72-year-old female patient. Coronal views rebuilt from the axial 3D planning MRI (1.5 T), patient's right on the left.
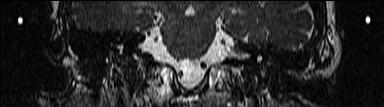
Thin-slice T2-weighted TSE, coronal plane.
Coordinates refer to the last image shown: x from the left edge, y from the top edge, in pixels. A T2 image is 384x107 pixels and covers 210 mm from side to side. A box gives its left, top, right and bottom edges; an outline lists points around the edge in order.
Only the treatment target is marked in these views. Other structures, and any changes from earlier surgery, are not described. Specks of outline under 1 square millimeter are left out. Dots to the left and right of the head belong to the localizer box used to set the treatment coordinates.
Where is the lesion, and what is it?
On the patient's left side there is a vestibular schwannoma (acoustic neuroma): box {"left": 218, "top": 46, "right": 247, "bottom": 59}. It measures 16 mm from side to side and 7.1 mm from top to bottom in this plane.
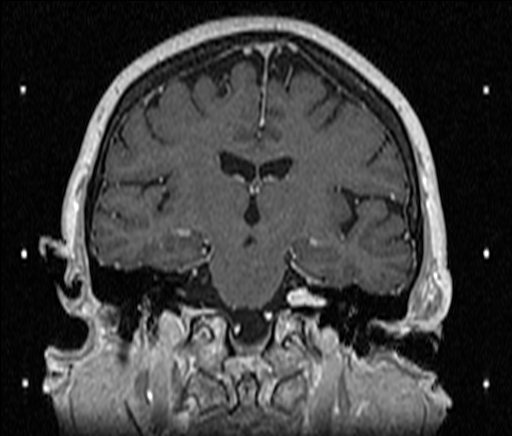
The same plane, contrast-enhanced T1-weighted.
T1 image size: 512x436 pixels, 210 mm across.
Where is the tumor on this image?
Tumor: box {"left": 287, "top": 288, "right": 326, "bottom": 306}. It measures 16 mm from side to side and 7.4 mm from top to bottom in this plane. The lesion enhances fairly homogeneously.
From the outlines on all axial T1 slices, the tumor spans 18 mm from side to side, 12 mm from front to back and 12 mm from bottom to top; its volume is 0.73 cm³.